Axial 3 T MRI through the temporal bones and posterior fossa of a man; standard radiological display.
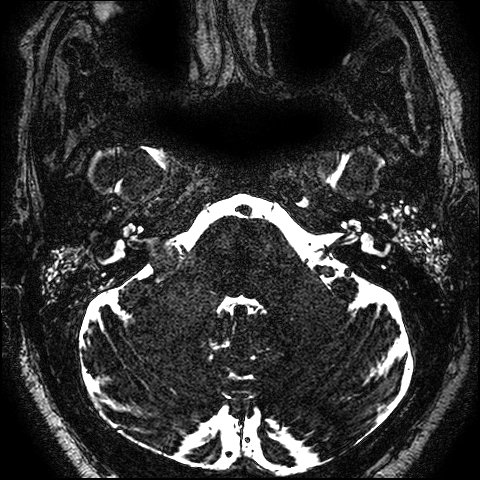
T2-weighted 3D DRIVE, slice 23 of 45 (counted upward, 0.4 mm apart).
FINDINGS:
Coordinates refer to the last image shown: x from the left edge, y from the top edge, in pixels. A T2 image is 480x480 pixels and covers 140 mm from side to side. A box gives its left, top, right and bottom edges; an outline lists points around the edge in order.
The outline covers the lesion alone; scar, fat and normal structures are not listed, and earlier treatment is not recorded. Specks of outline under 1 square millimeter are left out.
Acoustic neuroma (vestibular schwannoma) on the right, outline (149 240), (147 243), (147 255), (151 267), (153 268), (156 276), (162 277), (174 272), (179 262), (179 253), (176 247), (165 245), (159 240). It measures 12 x 9.8 mm on this slice (longest diameter and the width at right angles to it). It is darker than the cerebrospinal fluid.
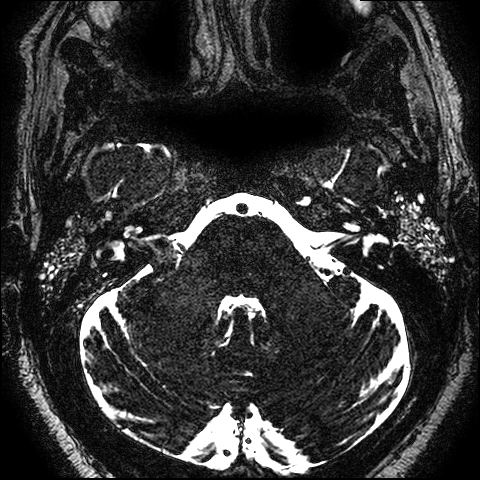
Slice 26 of 45, 1.2 mm higher.
Tumor: outline (156 237), (147 241), (143 246), (143 250), (151 264), (152 269), (156 272), (156 274), (164 276), (172 272), (176 268), (177 258), (171 241), (167 237). It measures 12 x 9.2 mm on this slice (longest diameter and the width at right angles to it).
IMPRESSION:
These levels pass through the middle part of a right acoustic neuroma (vestibular schwannoma) that spans 9.2 mm from bottom to top.